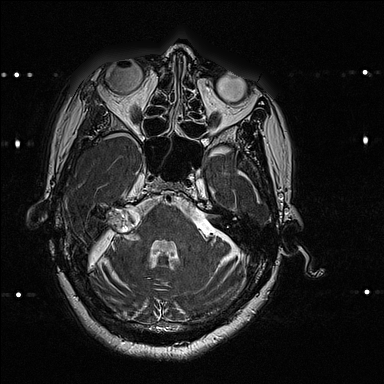
Axial MRI of the head at 1.5 T in a 67-year-old woman, acquired for Gamma Knife radiosurgery planning. The patient's right is on the left of the image.
Slice 26 of 40, T2-weighted 3D turbo spin-echo (1.5 mm spacing, numbered from below).
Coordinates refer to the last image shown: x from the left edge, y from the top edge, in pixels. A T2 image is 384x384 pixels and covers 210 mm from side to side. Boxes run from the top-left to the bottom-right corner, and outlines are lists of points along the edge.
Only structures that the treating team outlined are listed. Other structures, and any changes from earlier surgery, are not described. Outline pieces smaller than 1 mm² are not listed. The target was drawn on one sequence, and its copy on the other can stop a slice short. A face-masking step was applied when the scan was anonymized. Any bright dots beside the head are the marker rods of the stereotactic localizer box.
Right vestibular schwannoma: box [107, 205, 143, 233]. Longest in-plane diameter 20 mm, perpendicular width 16 mm.
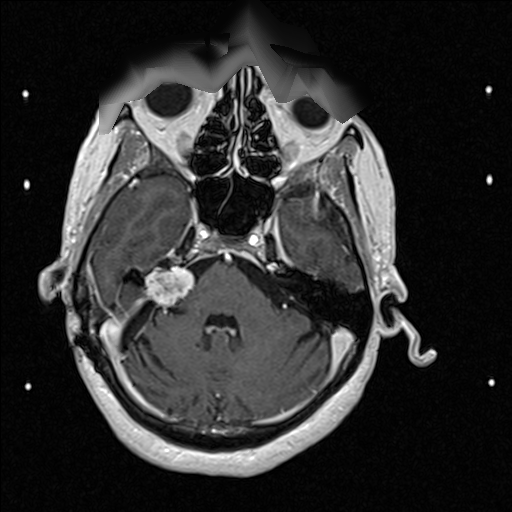
Contrast-enhanced T1-weighted 3D gradient-echo image at about the same level (slice 43 of 120).
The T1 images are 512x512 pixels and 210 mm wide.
The tumor on this image: box [145, 267, 194, 305]. Longest in-plane diameter 21 mm, perpendicular width 16 mm. It is bright after contrast.
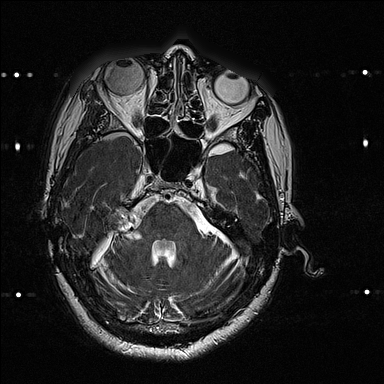
Slice 27 of 40, T2-weighted 3D turbo spin-echo.
The tumor on this image: box [110, 206, 142, 232]. Longest in-plane diameter 17 mm, perpendicular width 14 mm.
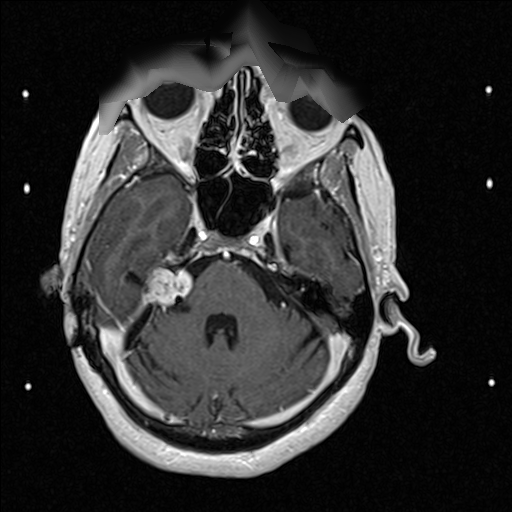
Contrast-enhanced T1-weighted 3D gradient-echo image at about the same level (slice 44 of 120).
The tumor on this image: box [149, 268, 192, 304]. Longest in-plane diameter 18 mm, perpendicular width 15 mm. It is bright after contrast.
These levels pass through the upper part of the tumor, which is 20 mm tall in all.